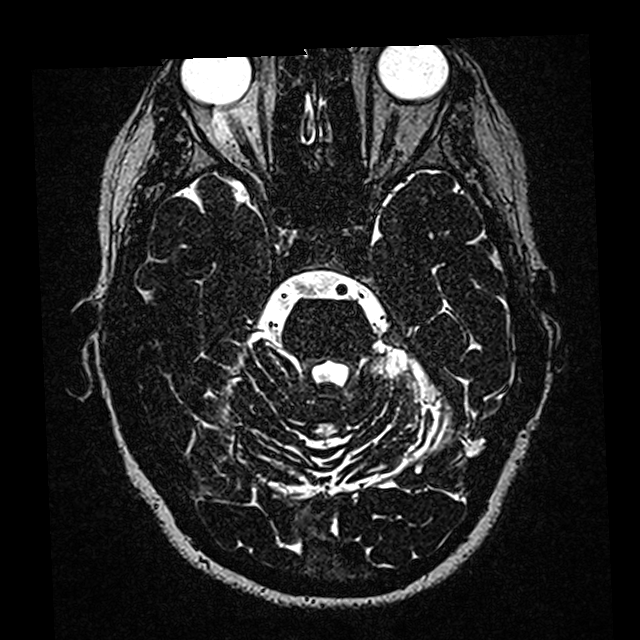
Routine MRI of the internal auditory meatuses and cerebellopontine angles, axial plane, 1.5 T, female patient. The patient's left is on the viewer's right.
T2-weighted 3D SPACE, slice 74 of 80 (counted upward, 0.6 mm apart).
Findings:
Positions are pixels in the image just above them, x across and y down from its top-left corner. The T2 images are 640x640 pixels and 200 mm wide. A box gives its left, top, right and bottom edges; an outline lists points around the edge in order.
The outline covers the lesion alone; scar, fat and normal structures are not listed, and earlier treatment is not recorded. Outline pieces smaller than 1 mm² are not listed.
There is a left-sided vestibular schwannoma (acoustic neuroma), box {"x1": 382, "y1": 324, "x2": 408, "y2": 350}. On this slice it is 9.3 mm along its longest axis and 6.9 mm across. It is darker than the cerebrospinal fluid.
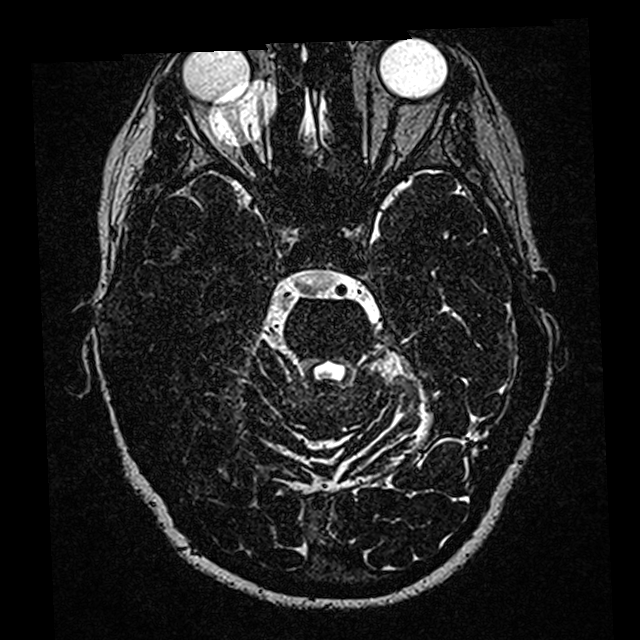
1.2 mm higher: slice 76/80.
Tumor: box {"x1": 381, "y1": 327, "x2": 402, "y2": 352}. On this slice it is 8.9 mm along its longest axis and 4.8 mm across.
IMPRESSION:
These levels pass through the upper part of the tumor, which is 22 mm tall in all.